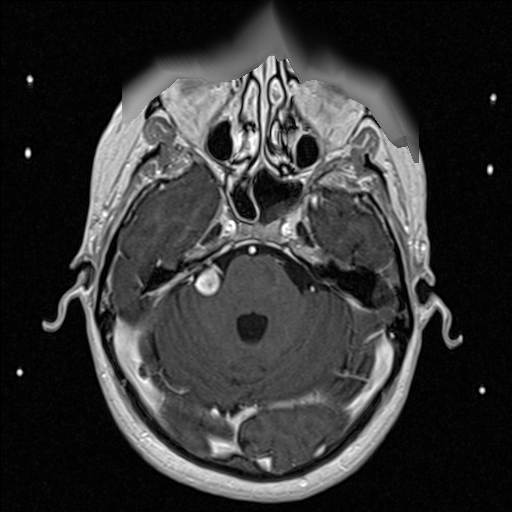
Axial MRI of the head at 1.5 T in a 54-year-old woman, acquired for Gamma Knife radiosurgery planning. The patient's right is on the left of the image.
Contrast-enhanced T1-weighted image, slice 52/120 from the bottom; slice spacing 1.5 mm.
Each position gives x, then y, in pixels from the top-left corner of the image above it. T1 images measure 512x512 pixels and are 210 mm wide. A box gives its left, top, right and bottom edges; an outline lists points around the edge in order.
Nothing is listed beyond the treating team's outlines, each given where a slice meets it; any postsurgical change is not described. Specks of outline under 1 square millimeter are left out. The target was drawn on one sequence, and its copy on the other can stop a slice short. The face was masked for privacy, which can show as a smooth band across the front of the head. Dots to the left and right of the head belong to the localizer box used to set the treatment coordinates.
Right vestibular schwannoma: box left=196, top=268, right=220, bottom=296. Longest in-plane diameter 12 mm, perpendicular width 10 mm. The lesion enhances.
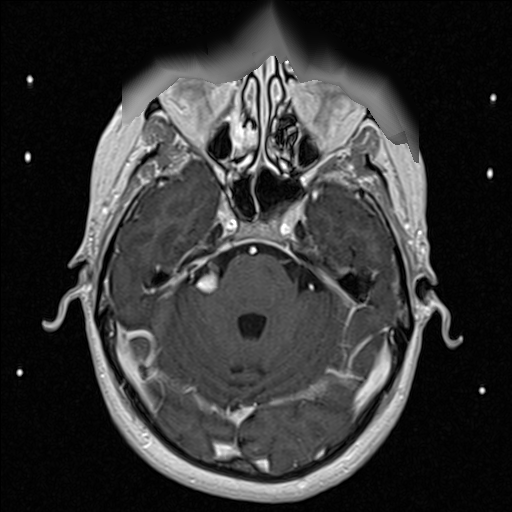
Slice 53 of 120, contrast-enhanced T1-weighted.
Tumor: box left=199, top=276, right=218, bottom=291. Longest in-plane diameter 8 mm, perpendicular width 6.2 mm. The lesion enhances fairly homogeneously.
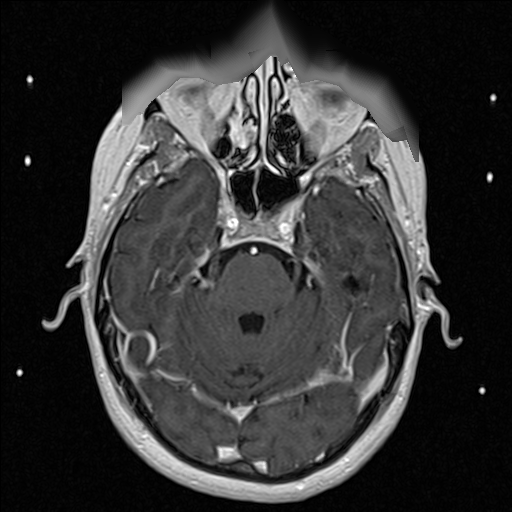
Slice 54 of 120, contrast-enhanced T1-weighted.
Tumor: box left=205, top=282, right=208, bottom=286. Longest in-plane diameter 2.2 mm, perpendicular width 1.7 mm. The lesion enhances. This is the highest slice with a tumor outline.
These levels pass through the upper part of a right vestibular schwannoma that spans 16 mm from bottom to top.